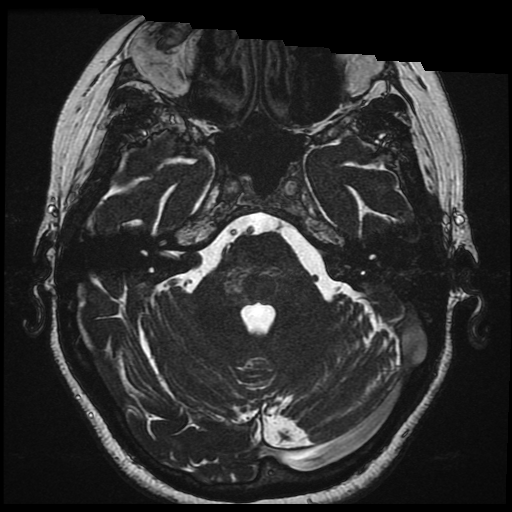
Routine clinical MRI of the inner ear region (axial, 1.5 T), female patient; right side of the patient on the left. The plane is angled, so extents across slices are measured along the stack.
High-resolution T2-weighted (FIESTA), slice 40 of 64 (counted upward, 0.5 mm apart).
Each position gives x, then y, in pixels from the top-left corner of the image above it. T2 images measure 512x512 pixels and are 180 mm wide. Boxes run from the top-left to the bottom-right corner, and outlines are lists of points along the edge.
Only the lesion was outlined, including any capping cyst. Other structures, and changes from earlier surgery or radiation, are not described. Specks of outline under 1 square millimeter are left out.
Vestibular schwannoma on the right, outline (181,255), (182,261), (190,268), (197,268), (202,263), (202,257), (197,252), (186,252). It measures 7.8 x 6.1 mm on this slice (longest diameter and the width at right angles to it). Compared with the bright fluid it appears gray.
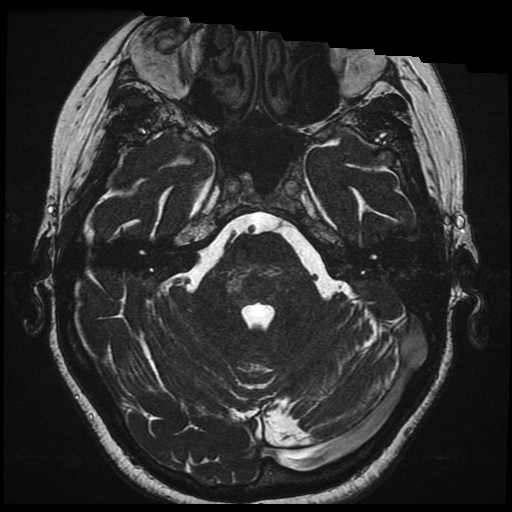
1 mm higher: slice 42/64.
Schwannoma, box (x1=181 y1=252 x2=200 y2=262). It measures 6.7 x 4 mm on this slice (longest diameter and the width at right angles to it).
These levels pass through the upper part of a right vestibular schwannoma that spans 6.5 mm from bottom to top.